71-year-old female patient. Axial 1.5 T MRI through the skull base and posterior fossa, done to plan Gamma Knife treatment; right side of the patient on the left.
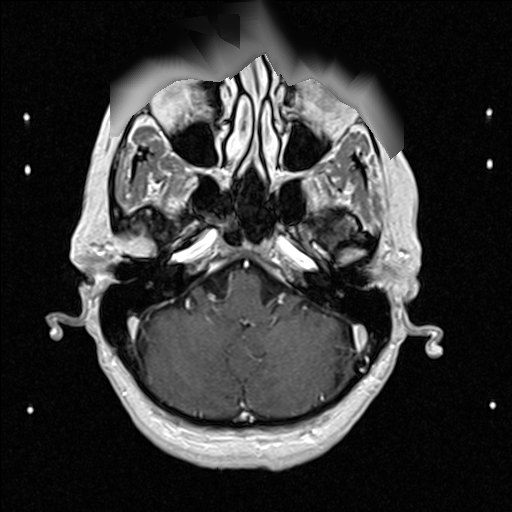
Contrast-enhanced T1-weighted image, slice 36/120 from the bottom; slice spacing 1.5 mm.
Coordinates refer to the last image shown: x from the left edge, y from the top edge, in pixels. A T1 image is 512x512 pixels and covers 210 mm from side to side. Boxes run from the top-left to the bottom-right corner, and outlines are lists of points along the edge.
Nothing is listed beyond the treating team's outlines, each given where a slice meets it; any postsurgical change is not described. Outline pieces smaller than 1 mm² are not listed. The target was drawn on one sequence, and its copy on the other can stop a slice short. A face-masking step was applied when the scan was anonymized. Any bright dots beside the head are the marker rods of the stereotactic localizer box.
The tumor's outline lies higher up; there is none on this slice.
Cochlea on the left, box {"left": 312, "top": 275, "right": 316, "bottom": 280}.
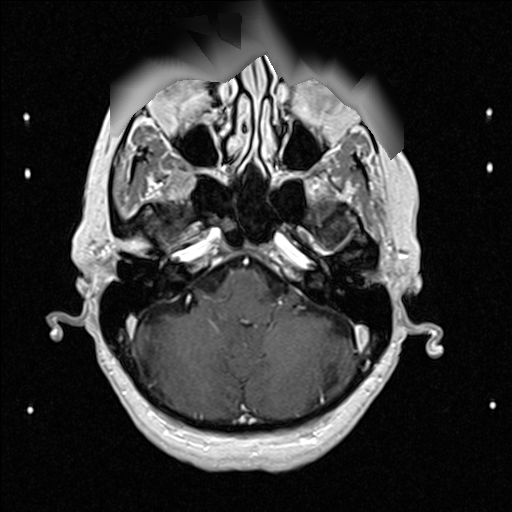
Contrast-enhanced T1-weighted, one slice higher (37/120).
Cochlea on the left, 2 parts, box {"left": 317, "top": 273, "right": 325, "bottom": 282}; box {"left": 312, "top": 274, "right": 315, "bottom": 278}.
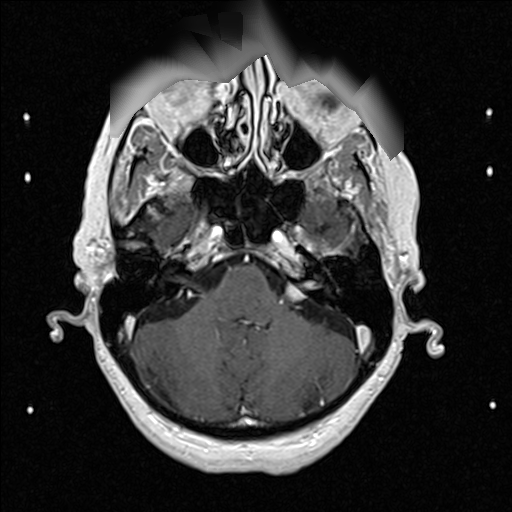
Contrast-enhanced T1-weighted, one slice higher (38/120).
Vestibular schwannoma on the left, box {"left": 286, "top": 282, "right": 313, "bottom": 301}. On this slice it is 12 mm along its longest axis and 7.6 mm across. It enhances and is brighter than brain. The tumor's outline begins on this slice and continues upward.
Cochlea on the left, box {"left": 314, "top": 274, "right": 325, "bottom": 282}.
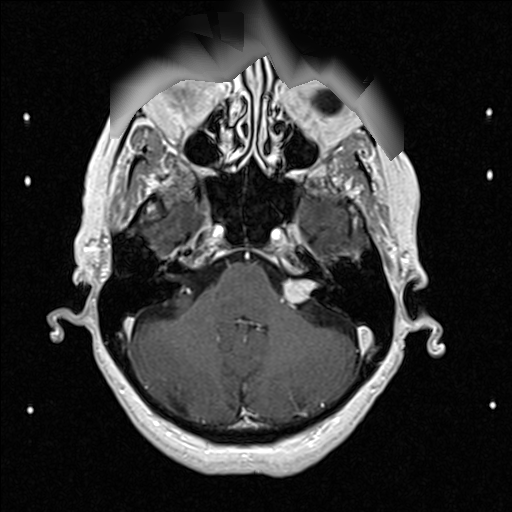
Contrast-enhanced T1-weighted, one slice higher (39/120).
Schwannoma, box {"left": 284, "top": 280, "right": 316, "bottom": 303}. On this slice it is 14 mm along its longest axis and 10 mm across. The lesion enhances fairly homogeneously.
The tumor is at its widest on T1 slice 39: 14 x 10 mm. Over all slices it is 12 mm tall, with a volume of 0.94 cm³.
The shortest distance from the tumor to the cochlea, over all slices, is 2.1 mm.